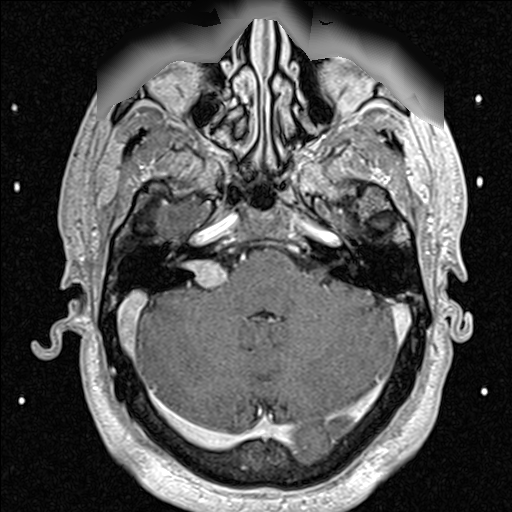
Axial MRI of the head at 1.5 T in a 52-year-old male patient, acquired for Gamma Knife radiosurgery planning. The patient's right is on the left of the image.
T1-weighted with contrast, slice 36 of 120 (counted upward, 1.5 mm apart).
FINDINGS:
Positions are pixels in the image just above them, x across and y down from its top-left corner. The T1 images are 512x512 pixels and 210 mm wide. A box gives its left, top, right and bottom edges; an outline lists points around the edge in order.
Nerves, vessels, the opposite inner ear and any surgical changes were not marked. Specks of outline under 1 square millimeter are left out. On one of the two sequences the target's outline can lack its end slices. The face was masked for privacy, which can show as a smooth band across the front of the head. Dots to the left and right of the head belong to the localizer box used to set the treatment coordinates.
Right acoustic neuroma (vestibular schwannoma): outline (x=184, y=264), (x=194, y=261), (x=210, y=261), (x=221, y=265), (x=226, y=271), (x=228, y=279), (x=227, y=282), (x=220, y=285), (x=209, y=288), (x=204, y=287), (x=196, y=280), (x=194, y=272), (x=183, y=266). Longest in-plane diameter 19 mm, perpendicular width 11 mm. The lesion enhances fairly homogeneously.
Cochlea on the right, box x1=178, y1=254, x2=187, y2=260.
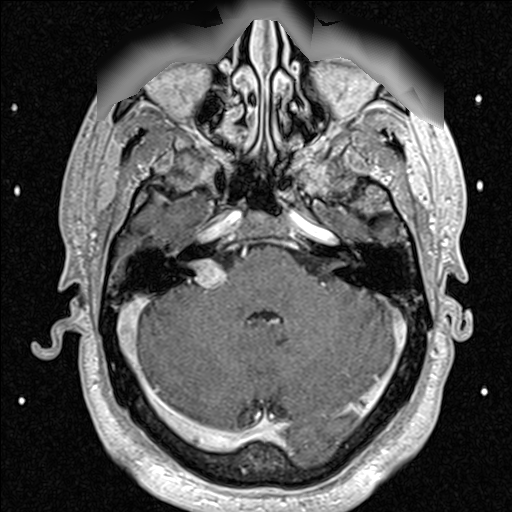
T1-weighted with contrast, one slice higher (37/120).
Schwannoma, outline (x=192, y=264), (x=200, y=260), (x=211, y=260), (x=227, y=274), (x=227, y=279), (x=224, y=285), (x=214, y=289), (x=206, y=289), (x=202, y=287), (x=199, y=284), (x=196, y=271). Longest in-plane diameter 16 mm, perpendicular width 11 mm. It enhances and is brighter than brain.
Summary:
The tumor is at its widest on T1 slice 36: 19 x 11 mm. Over all slices it is 9 mm tall, with a volume of 0.82 cm³.
The shortest distance from the tumor to the cochlea, over all slices, is 2 mm.